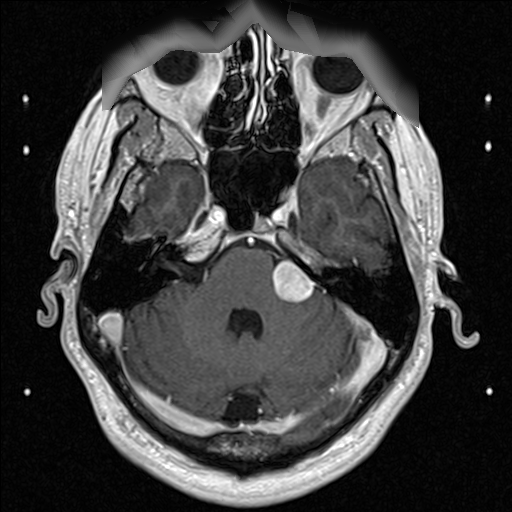
Axial MRI of the head at 1.5 T in a 55-year-old man, acquired for Gamma Knife radiosurgery planning. The patient's right is on the left of the image.
Contrast-enhanced T1-weighted, slice 32 of 120 (counted upward, 1.5 mm apart).
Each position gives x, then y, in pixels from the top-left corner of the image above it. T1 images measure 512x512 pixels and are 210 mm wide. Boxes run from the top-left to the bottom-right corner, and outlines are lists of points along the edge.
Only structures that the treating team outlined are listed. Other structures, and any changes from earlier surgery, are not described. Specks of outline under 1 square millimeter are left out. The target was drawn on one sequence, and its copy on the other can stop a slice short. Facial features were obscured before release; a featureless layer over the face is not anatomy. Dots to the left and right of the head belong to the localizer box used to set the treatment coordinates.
Left vestibular schwannoma: outline (313,293), (310,297), (299,302), (287,301), (280,298), (274,291), (272,278), (276,266), (283,261), (287,260), (293,263), (310,279), (313,287). Longest in-plane diameter 19 mm, perpendicular width 15 mm. Enhancement is strong and mostly uniform.
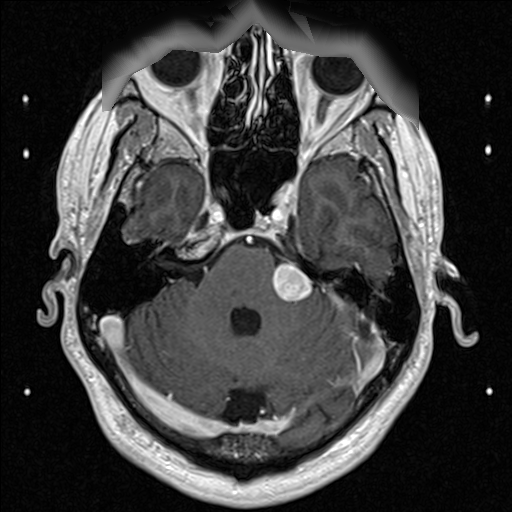
Slice 33 of 120, contrast-enhanced T1-weighted.
The tumor on this image: outline (311,292), (307,297), (296,302), (282,299), (276,293), (272,283), (275,269), (284,263), (296,266), (308,278). Longest in-plane diameter 18 mm, perpendicular width 14 mm. The lesion enhances fairly homogeneously.
These levels pass through the middle part of a left vestibular schwannoma that spans 20 mm from bottom to top.